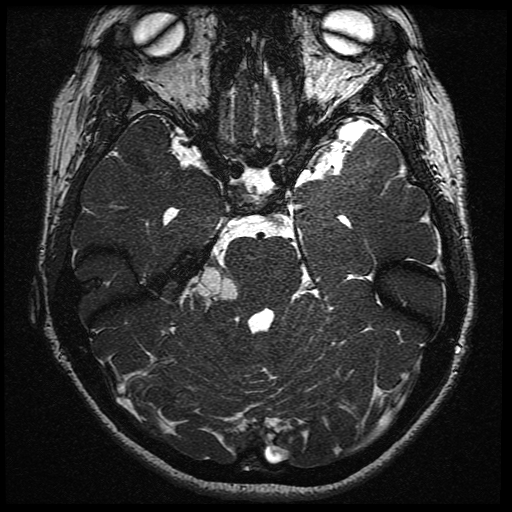
Routine clinical MRI of the inner ear region (axial, 1.5 T), female patient; right side of the patient on the left.
Slice 79 of 96, FIESTA (0.4 mm spacing, numbered from below).
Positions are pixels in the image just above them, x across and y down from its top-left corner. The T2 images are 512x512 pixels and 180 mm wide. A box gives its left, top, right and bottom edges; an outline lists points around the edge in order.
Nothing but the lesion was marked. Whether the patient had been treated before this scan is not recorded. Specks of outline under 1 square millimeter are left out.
Vestibular schwannoma (acoustic neuroma) on the right, outline [207, 262], [202, 267], [201, 276], [194, 285], [200, 303], [207, 307], [233, 306], [238, 301], [238, 288], [233, 278], [219, 263]. It measures 18 x 14 mm on this slice (longest diameter and the width at right angles to it). It is darker than the cerebrospinal fluid.
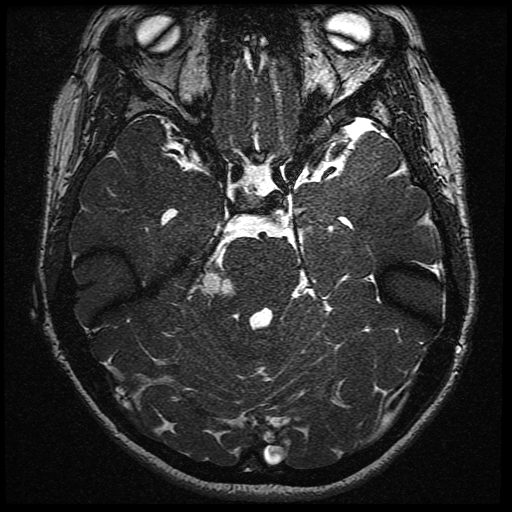
1.2 mm higher: slice 82/96.
Tumor: outline [210, 266], [204, 273], [202, 285], [206, 287], [206, 290], [210, 294], [214, 294], [220, 299], [234, 299], [236, 297], [236, 287], [234, 286], [232, 280], [230, 280], [225, 273], [220, 271], [215, 265]. It measures 14 x 9.5 mm on this slice (longest diameter and the width at right angles to it).
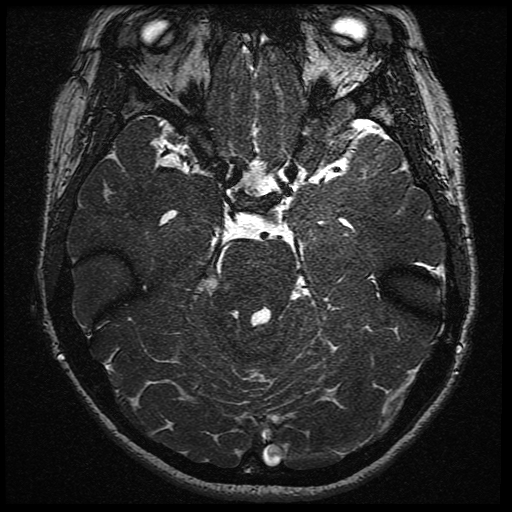
1.2 mm higher: slice 85/96.
Tumor: outline [207, 277], [206, 285], [208, 286], [210, 291], [215, 292], [215, 293], [223, 293], [223, 294], [227, 294], [229, 292], [228, 283], [221, 283], [217, 279], [217, 277], [215, 277], [215, 276]. It measures 9.3 x 5.8 mm on this slice (longest diameter and the width at right angles to it). Compared with the bright fluid it appears gray.
These levels pass through the upper part of a right vestibular schwannoma (acoustic neuroma) that spans 33 mm from bottom to top.